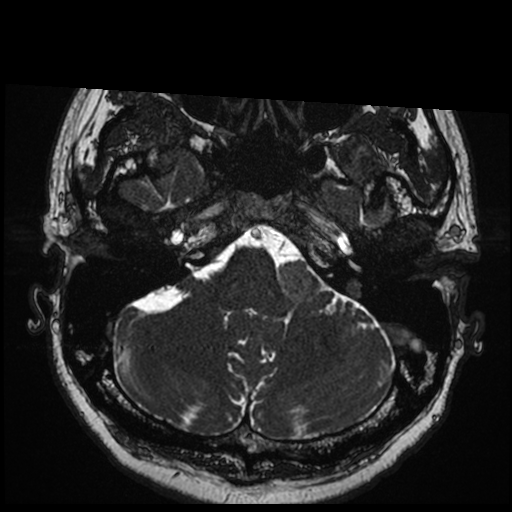
Axial MRI of the internal auditory canals at 1.5 T in a man, from routine clinical care. The patient's right is on the left of the image.
FIESTA image, slice 47/116 from the bottom; slice spacing 0.5 mm.
FINDINGS:
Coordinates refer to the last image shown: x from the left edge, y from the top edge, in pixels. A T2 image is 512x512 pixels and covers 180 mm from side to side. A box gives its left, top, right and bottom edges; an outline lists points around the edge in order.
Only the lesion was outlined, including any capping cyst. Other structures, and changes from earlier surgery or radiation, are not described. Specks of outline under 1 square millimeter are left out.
There is a left-sided vestibular schwannoma (acoustic neuroma), box {"x1": 278, "y1": 260, "x2": 320, "y2": 302}. Longest in-plane diameter 16 mm, perpendicular width 14 mm. It is darker than the cerebrospinal fluid.
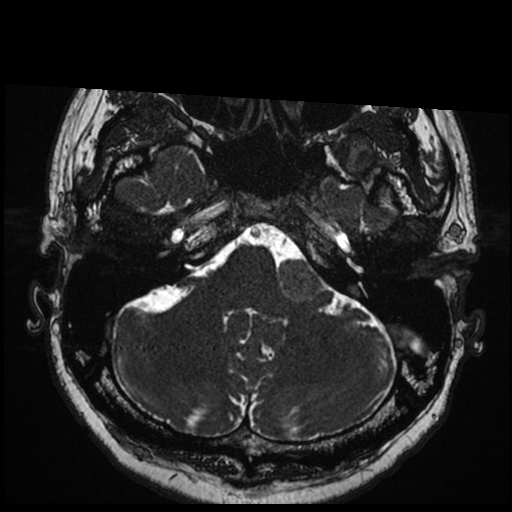
1 mm higher: slice 49/116.
Tumor: box {"x1": 279, "y1": 259, "x2": 323, "y2": 303}. Longest in-plane diameter 18 mm, perpendicular width 15 mm.
Impression:
These levels pass through the lower part of a left vestibular schwannoma (acoustic neuroma) that spans 18 mm from bottom to top.